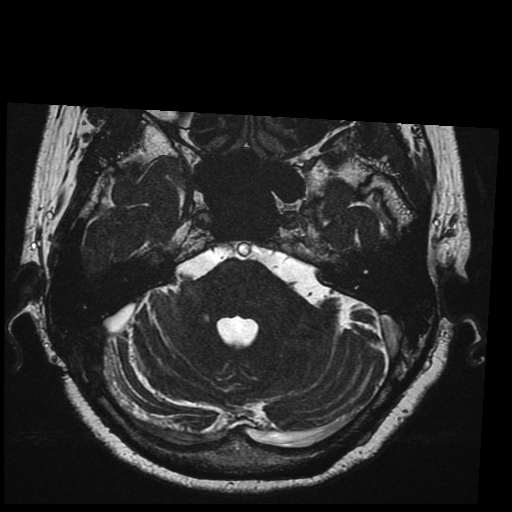
Routine MRI of the internal auditory meatuses and cerebellopontine angles, axial plane, 1.5 T, woman. The patient's left is on the viewer's right.
Slice 39 of 64, high-resolution T2-weighted (FIESTA) (0.5 mm spacing, numbered from below).
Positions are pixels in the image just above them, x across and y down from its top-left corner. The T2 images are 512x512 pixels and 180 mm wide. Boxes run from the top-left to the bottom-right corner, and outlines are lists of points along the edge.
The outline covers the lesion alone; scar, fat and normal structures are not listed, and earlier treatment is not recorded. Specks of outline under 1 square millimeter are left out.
On the patient's right side there is a vestibular schwannoma (acoustic neuroma): box (x1=166 y1=273 x2=176 y2=284). It measures 4.9 x 3.1 mm on this slice (longest diameter and the width at right angles to it).
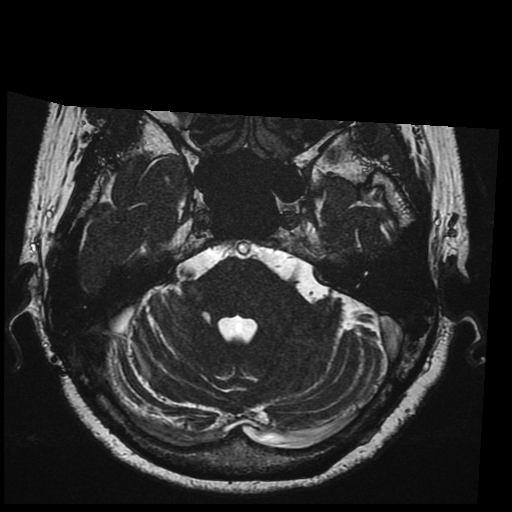
1 mm higher: slice 41/64.
The tumor on this image: box (x1=166 y1=269 x2=178 y2=284). It measures 6.1 x 3.7 mm on this slice (longest diameter and the width at right angles to it).
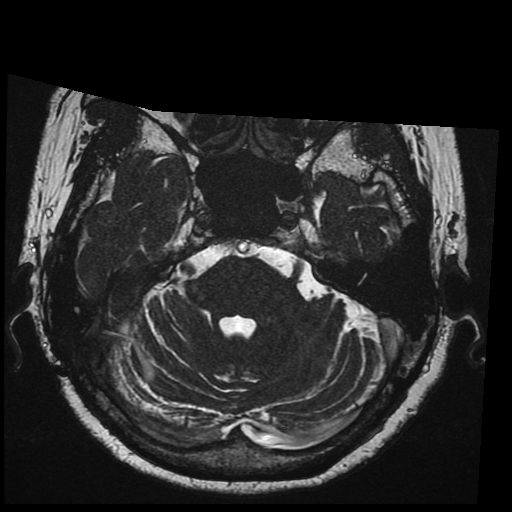
1 mm higher: slice 43/64.
The tumor on this image: box (x1=171 y1=279 x2=177 y2=283). It measures 2.2 x 1.7 mm on this slice (longest diameter and the width at right angles to it). This slice clips the upper edge of the tumor.
These levels pass through the upper part of a right vestibular schwannoma (acoustic neuroma) that spans 12 mm from bottom to top.